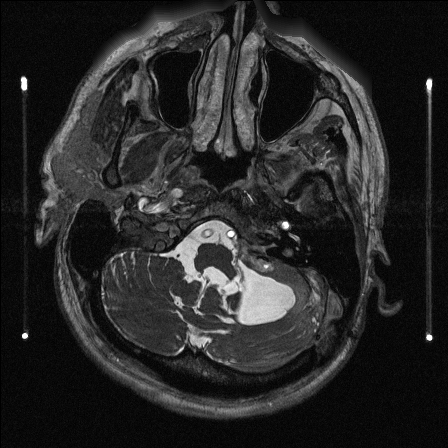
Stereotactic planning MRI (1.5 T), axial, 71-year-old man. Standard radiological display.
Heavily T2-weighted 3D CISS image, slice 17/80 from the bottom; slice spacing 1.5 mm.
Findings:
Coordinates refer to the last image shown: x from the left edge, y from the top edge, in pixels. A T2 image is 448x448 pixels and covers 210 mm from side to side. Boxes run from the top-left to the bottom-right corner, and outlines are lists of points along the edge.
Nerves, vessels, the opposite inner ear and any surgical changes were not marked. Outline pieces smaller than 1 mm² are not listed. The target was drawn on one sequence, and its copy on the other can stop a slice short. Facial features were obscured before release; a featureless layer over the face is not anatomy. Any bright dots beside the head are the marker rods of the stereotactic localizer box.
Vestibular schwannoma on the left, outline (x=272, y=269), (x=269, y=271), (x=262, y=271), (x=255, y=266), (x=248, y=249), (x=239, y=242), (x=239, y=237), (x=250, y=243), (x=264, y=246), (x=265, y=251), (x=273, y=262). Longest in-plane diameter 22 mm, perpendicular width 9.5 mm. Its signal is lower than that of CSF on this sequence.
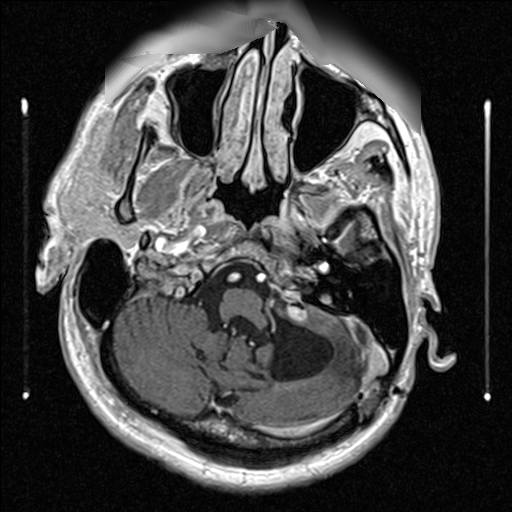
Post-gadolinium T1-weighted image at about the same level (slice 24 of 120).
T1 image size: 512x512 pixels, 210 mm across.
Tumor: outline (x=270, y=282), (x=282, y=289), (x=299, y=292), (x=301, y=300), (x=308, y=310), (x=308, y=318), (x=305, y=320), (x=297, y=320), (x=289, y=315), (x=286, y=310), (x=286, y=305), (x=280, y=295), (x=270, y=287). Longest in-plane diameter 21 mm, perpendicular width 9.6 mm. It enhances unevenly, with darker areas inside.
Impression:
This level passes through the lower part of the tumor, which is 27 mm tall in all.